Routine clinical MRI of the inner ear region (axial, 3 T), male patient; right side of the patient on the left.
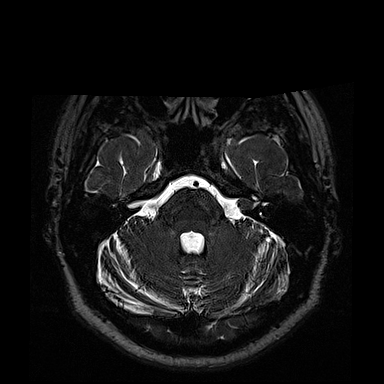
Slice 33 of 56, high-resolution T2-weighted (SPACE) (0.6 mm spacing, numbered from below).
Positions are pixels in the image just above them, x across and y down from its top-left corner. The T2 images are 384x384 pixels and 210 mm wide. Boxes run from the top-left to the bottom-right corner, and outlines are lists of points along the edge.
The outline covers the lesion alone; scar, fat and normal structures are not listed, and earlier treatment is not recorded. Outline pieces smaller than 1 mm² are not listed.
Left vestibular schwannoma: outline [237, 201], [239, 203], [238, 204], [239, 209], [241, 209], [243, 211], [252, 209], [253, 203], [250, 200], [248, 200], [246, 198], [241, 198]. On this slice it is 9.2 mm along its longest axis and 7.1 mm across. Compared with the bright fluid it appears gray.
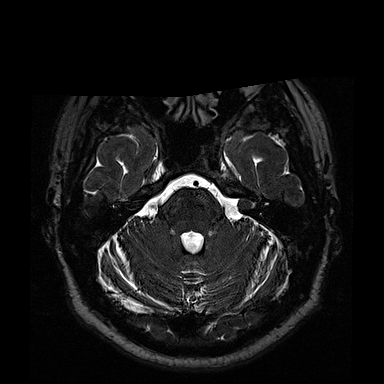
1.1 mm higher: slice 35/56.
The tumor on this image: outline [237, 204], [237, 206], [241, 210], [247, 210], [252, 207], [252, 202], [250, 200], [245, 200], [245, 199], [240, 199]. On this slice it is 8.4 mm along its longest axis and 6.7 mm across. Compared with the bright fluid it appears gray.
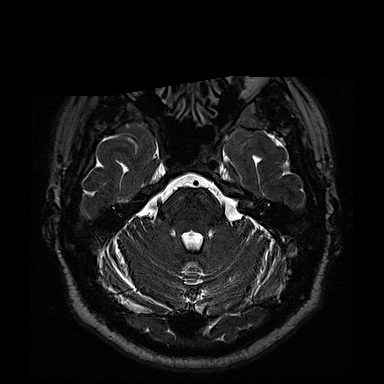
1.1 mm higher: slice 37/56.
The tumor on this image: box left=238, top=201, right=250, bottom=208. On this slice it is 7 mm along its longest axis and 4.3 mm across.
These levels pass through the upper part of a left vestibular schwannoma that spans 7.1 mm from bottom to top.